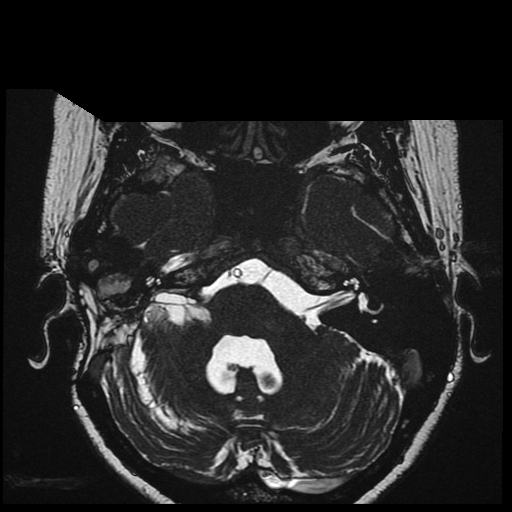
Routine MRI of the internal auditory meatuses and cerebellopontine angles, axial plane, 1.5 T, woman. The patient's left is on the viewer's right.
FIESTA, slice 31 of 68 (counted upward, 0.5 mm apart).
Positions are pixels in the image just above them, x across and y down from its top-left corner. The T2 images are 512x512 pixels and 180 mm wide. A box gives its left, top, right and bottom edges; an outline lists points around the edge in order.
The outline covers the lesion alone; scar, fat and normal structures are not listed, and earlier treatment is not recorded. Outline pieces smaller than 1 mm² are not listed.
There is a right-sided vestibular schwannoma (acoustic neuroma), box {"x1": 180, "y1": 287, "x2": 203, "y2": 302}. On this slice it is 8.5 mm along its longest axis and 5.4 mm across.
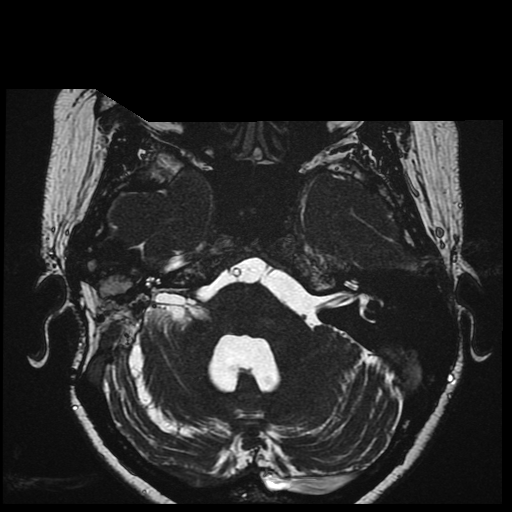
Slice 33 of 68.
The tumor on this image: box {"x1": 173, "y1": 288, "x2": 196, "y2": 299}. On this slice it is 8.2 mm along its longest axis and 4 mm across.
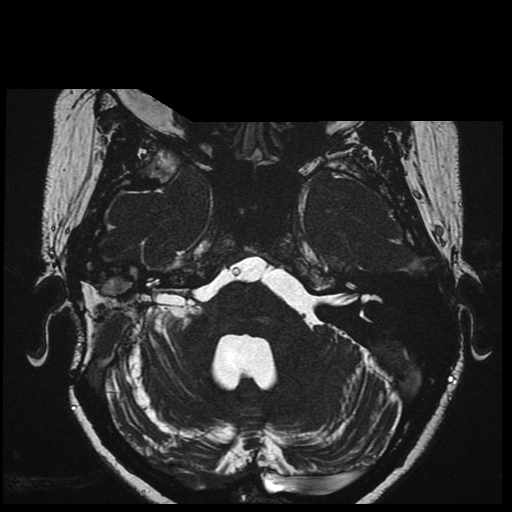
Slice 35 of 68.
The tumor on this image: box {"x1": 173, "y1": 292, "x2": 192, "y2": 299}. On this slice it is 7 mm along its longest axis and 2.7 mm across.
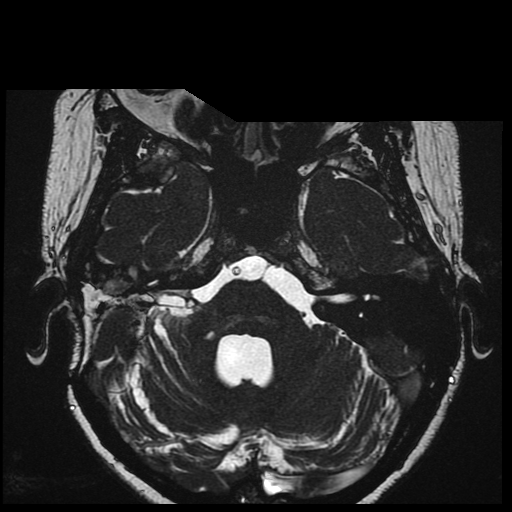
Slice 37 of 68.
The tumor on this image: box {"x1": 187, "y1": 292, "x2": 193, "y2": 299}. On this slice it is 3 mm along its longest axis and 2.2 mm across. The tumor's outline ends on this slice.
These levels pass through the upper part of the tumor, which is 10 mm tall in all.